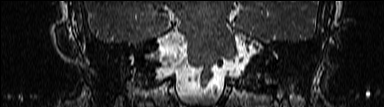
51-year-old male patient. Coronal views rebuilt from the axial 3D planning MRI (1.5 T), patient's right on the left.
Coronal view 1/3 (anterior first), thin-slice T2-weighted TSE.
Findings:
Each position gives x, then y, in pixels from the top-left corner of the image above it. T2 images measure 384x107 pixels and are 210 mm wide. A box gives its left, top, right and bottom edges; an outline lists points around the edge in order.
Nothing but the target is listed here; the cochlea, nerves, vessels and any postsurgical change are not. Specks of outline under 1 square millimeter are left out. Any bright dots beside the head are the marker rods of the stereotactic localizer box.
There is a right-sided vestibular schwannoma, box left=147, top=33, right=187, bottom=68. Transverse 22 mm, craniocaudal 19 mm in this plane.
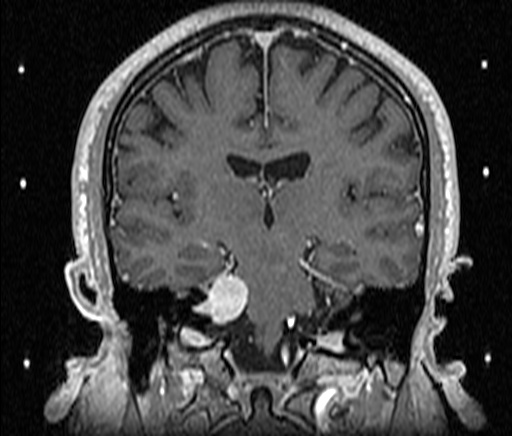
The same plane, post-gadolinium T1-weighted.
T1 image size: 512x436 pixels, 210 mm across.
Tumor: box left=195, top=277, right=248, bottom=323. Transverse 22 mm, craniocaudal 19 mm in this plane. The lesion enhances fairly homogeneously.
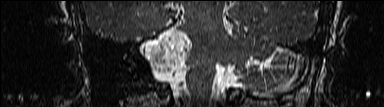
Coronal view 2/3 (anterior first), thin-slice T2-weighted TSE.
Tumor: box left=149, top=30, right=191, bottom=74. Transverse 23 mm, craniocaudal 24 mm in this plane.
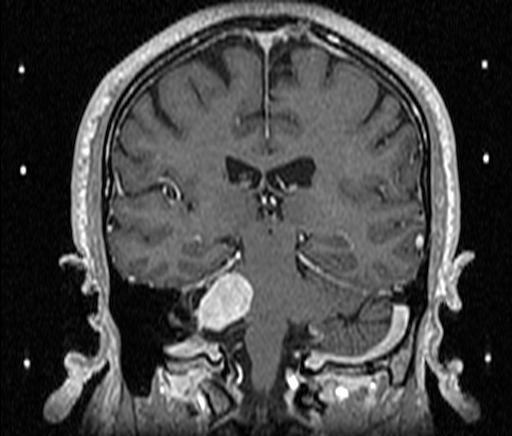
The same plane, post-gadolinium T1-weighted.
Tumor: box left=197, top=273, right=253, bottom=331. Transverse 23 mm, craniocaudal 24 mm in this plane.
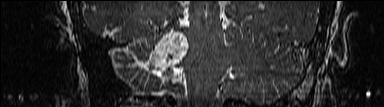
Coronal view 3/3 (anterior first), thin-slice T2-weighted TSE.
Tumor: box left=149, top=32, right=188, bottom=71. Transverse 21 mm, craniocaudal 21 mm in this plane.
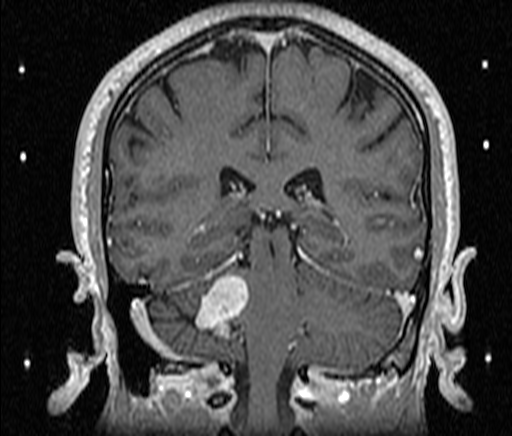
The same plane, post-gadolinium T1-weighted.
Tumor: box left=196, top=275, right=248, bottom=328. Transverse 21 mm, craniocaudal 22 mm in this plane. The lesion enhances fairly homogeneously.
IMPRESSION:
Overall extent on T1: 30 mm transverse, 23 mm anteroposterior, 24 mm craniocaudal. Volume 5.7 cm³.